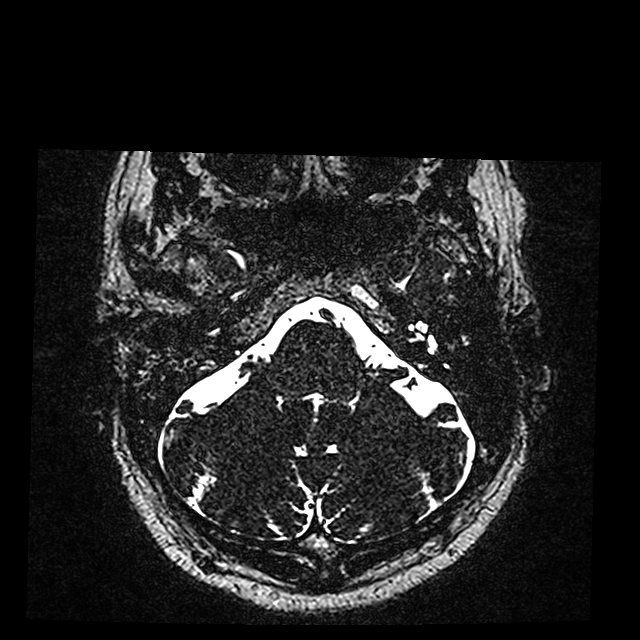
Axial MRI of the internal auditory canals at 1.5 T in a man, from routine clinical care. The patient's right is on the left of the image.
T2-weighted 3D SPACE image, slice 24/72 from the bottom; slice spacing 0.6 mm.
Findings:
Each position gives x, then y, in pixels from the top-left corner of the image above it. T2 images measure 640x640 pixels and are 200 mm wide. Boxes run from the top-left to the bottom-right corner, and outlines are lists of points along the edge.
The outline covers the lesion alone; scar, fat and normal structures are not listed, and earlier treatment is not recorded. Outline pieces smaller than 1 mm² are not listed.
There is a right-sided acoustic neuroma (vestibular schwannoma), box [247, 355, 253, 359]. On this slice it is 2 mm along its longest axis and 1.5 mm across. The tumor's outline begins on this slice and continues upward.
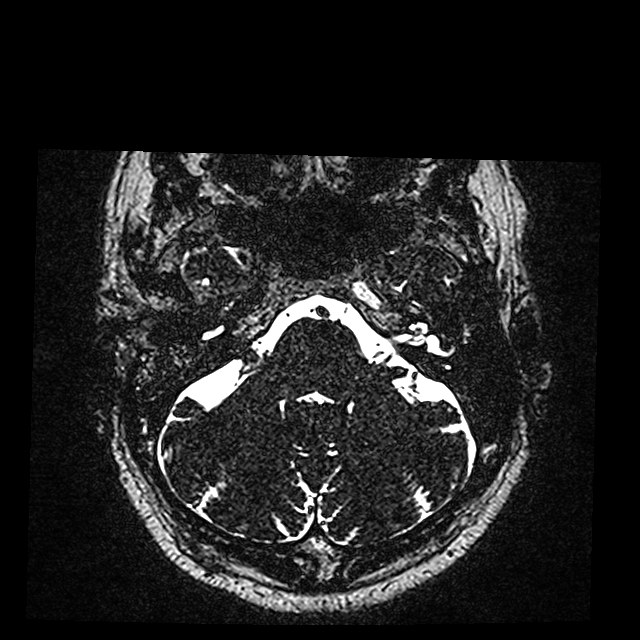
1.2 mm higher: slice 26/72.
Tumor: box [242, 349, 259, 364]. On this slice it is 5.6 mm along its longest axis and 4.9 mm across.
Impression:
These levels pass through the lower part of the tumor, which is 8.4 mm tall in all.